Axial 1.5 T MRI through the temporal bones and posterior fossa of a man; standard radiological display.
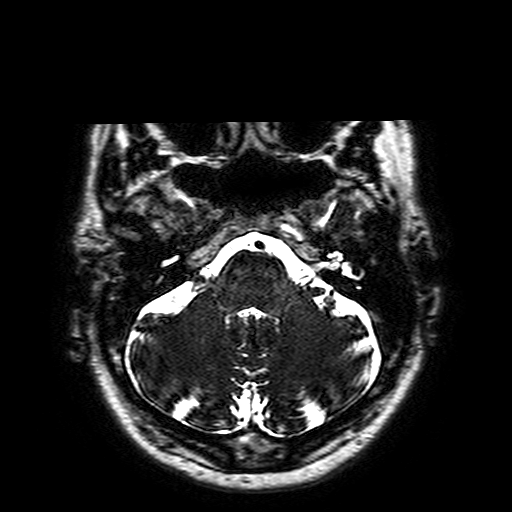
Slice 36 of 72, heavily T2-weighted (0.6 mm spacing, numbered from below).
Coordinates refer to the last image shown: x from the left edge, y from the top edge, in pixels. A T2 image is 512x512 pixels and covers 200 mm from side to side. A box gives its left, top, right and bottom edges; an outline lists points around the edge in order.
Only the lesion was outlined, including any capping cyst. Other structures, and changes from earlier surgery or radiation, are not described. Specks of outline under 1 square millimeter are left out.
There is a right-sided vestibular schwannoma, box (x1=194 y1=277 x2=205 y2=284). On this slice it is 4.7 mm along its longest axis and 3.4 mm across. This slice clips the lower edge of the tumor.
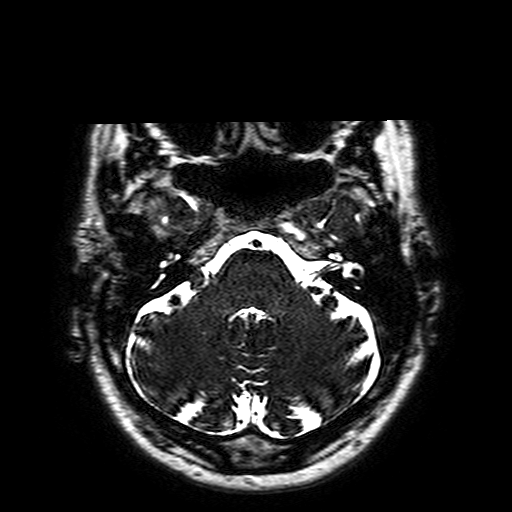
Slice 38 of 72, 1.2 mm higher.
Tumor: outline (200,267), (197,267), (189,274), (190,288), (192,288), (192,289), (198,288), (200,285), (202,285), (204,283), (204,276), (202,274), (202,271), (200,270). On this slice it is 9.1 mm along its longest axis and 6.6 mm across. It is darker than the cerebrospinal fluid.
These levels pass through the lower part of a right vestibular schwannoma that spans 7.2 mm from bottom to top.